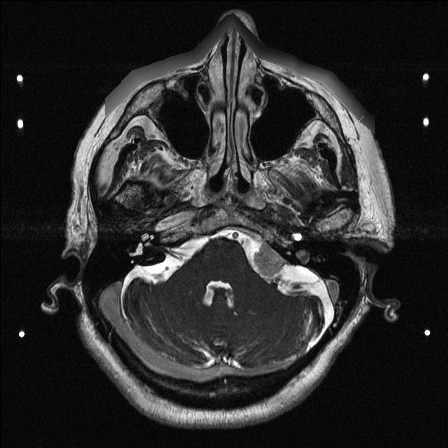
MRI through the posterior fossa, axial plane, 1.5 T. 75-year-old woman; planning study for stereotactic radiosurgery. Anterior is up and the patient's left is on the viewer's right.
CISS, slice 28 of 80 (counted upward, 1.5 mm apart).
FINDINGS:
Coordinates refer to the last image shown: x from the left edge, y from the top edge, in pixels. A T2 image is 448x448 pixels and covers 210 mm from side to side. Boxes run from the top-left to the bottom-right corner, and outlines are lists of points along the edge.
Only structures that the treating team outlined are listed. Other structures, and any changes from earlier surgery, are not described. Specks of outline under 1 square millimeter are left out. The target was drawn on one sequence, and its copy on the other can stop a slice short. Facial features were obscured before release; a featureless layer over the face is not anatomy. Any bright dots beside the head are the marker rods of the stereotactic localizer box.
Vestibular schwannoma on the left, box x1=250, y1=240, x2=287, y2=279. It measures 20 x 14 mm on this slice (longest diameter and the width at right angles to it).
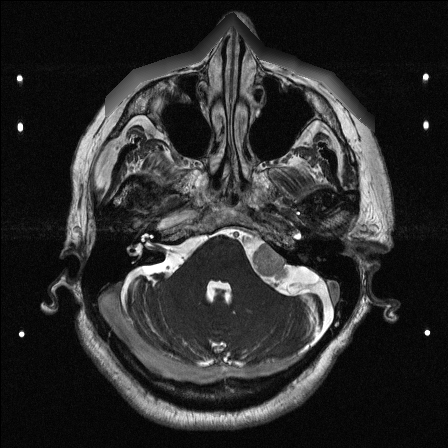
Slice 29 of 80, CISS.
Tumor: box x1=247, y1=238, x2=290, y2=281. It measures 23 x 15 mm on this slice (longest diameter and the width at right angles to it).
Impression:
These levels pass through the lower part of a left vestibular schwannoma that spans 24 mm from bottom to top.